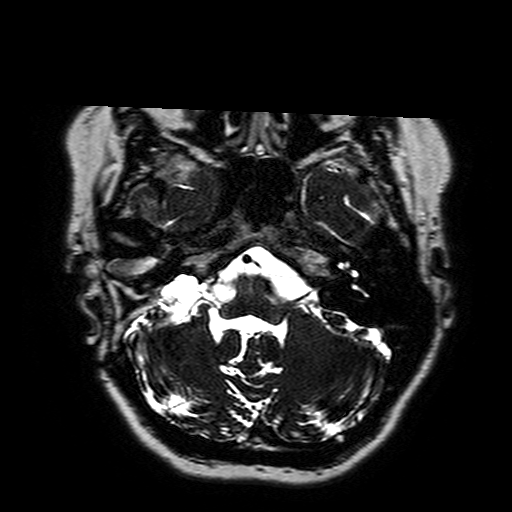
Routine clinical MRI of the inner ear region (axial, 1.5 T), female patient; right side of the patient on the left.
T2-weighted 3D DRIVE image, slice 34/72 from the bottom; slice spacing 0.6 mm.
FINDINGS:
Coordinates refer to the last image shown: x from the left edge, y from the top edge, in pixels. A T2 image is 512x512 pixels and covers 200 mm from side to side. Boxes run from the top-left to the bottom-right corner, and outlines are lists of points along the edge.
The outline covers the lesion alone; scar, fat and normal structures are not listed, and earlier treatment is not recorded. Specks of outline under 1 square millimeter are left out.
Vestibular schwannoma on the right, box x1=211, y1=273, x2=218, y2=279. Longest in-plane diameter 2.9 mm, perpendicular width 2.6 mm.
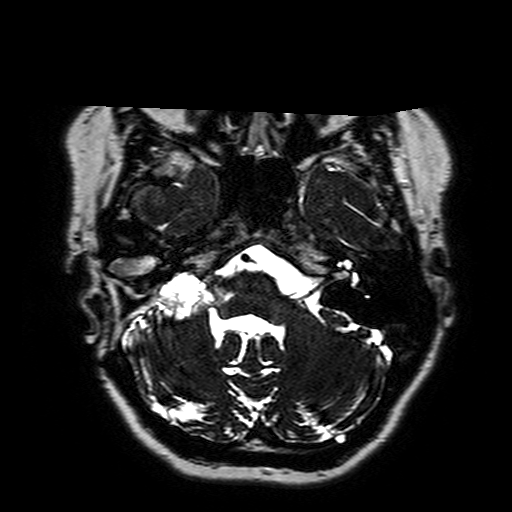
Slice 36 of 72.
The tumor on this image: box x1=210, y1=277, x2=220, y2=285. Longest in-plane diameter 4.5 mm, perpendicular width 2.7 mm.
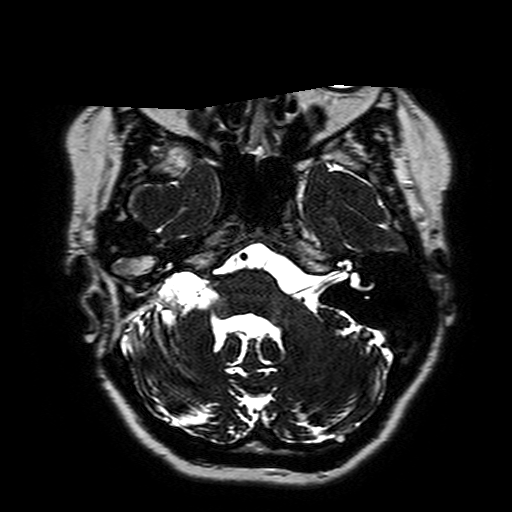
Slice 38 of 72.
The tumor on this image: outline (x=197, y=272), (x=197, y=274), (x=199, y=276), (x=202, y=276), (x=205, y=279), (x=209, y=279), (x=211, y=284), (x=216, y=284), (x=216, y=282), (x=220, y=279), (x=219, y=276), (x=212, y=275), (x=210, y=269), (x=203, y=269), (x=203, y=270), (x=200, y=270). Longest in-plane diameter 9.3 mm, perpendicular width 5.4 mm.
Summary:
The tumor is at its widest on slice 38: 9.3 x 5.4 mm. Over all slices it is 7.2 mm tall, with a volume of 0.08 cm³.